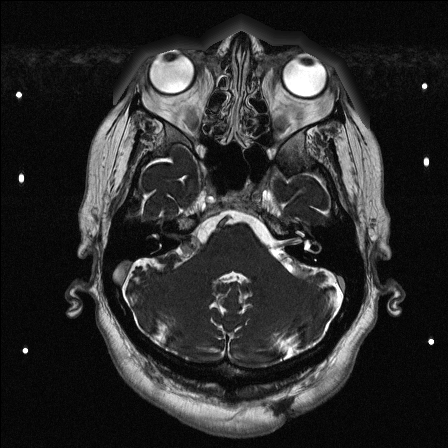
Stereotactic planning MRI (1.5 T), axial, 70-year-old female patient. Standard radiological display.
Slice 27 of 80, thin-slice T2-weighted CISS (1.5 mm spacing, numbered from below).
Findings:
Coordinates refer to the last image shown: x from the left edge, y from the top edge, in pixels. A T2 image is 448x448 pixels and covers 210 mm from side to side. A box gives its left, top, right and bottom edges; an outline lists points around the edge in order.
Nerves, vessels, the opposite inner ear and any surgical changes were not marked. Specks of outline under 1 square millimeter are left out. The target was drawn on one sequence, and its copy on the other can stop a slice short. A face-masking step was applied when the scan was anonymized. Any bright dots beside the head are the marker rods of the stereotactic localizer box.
On the patient's right side there is an acoustic neuroma (vestibular schwannoma): box left=173, top=234, right=200, bottom=254. On this slice it is 14 mm along its longest axis and 9.2 mm across. Compared with the bright fluid it appears gray.
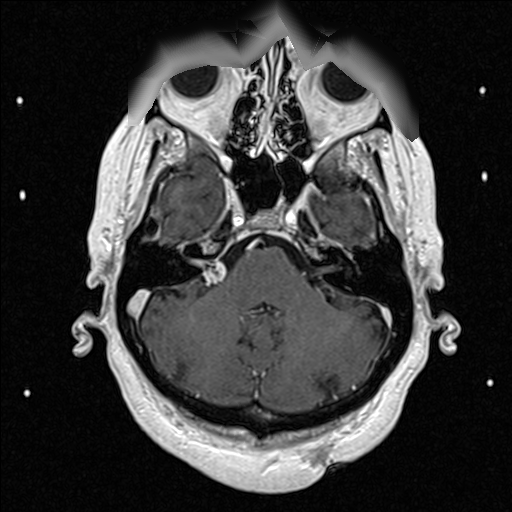
Contrast-enhanced T1-weighted 3D gradient-echo image at about the same level (slice 42 of 120).
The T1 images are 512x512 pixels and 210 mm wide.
Schwannoma, box left=191, top=259, right=227, bottom=284. On this slice it is 16 mm along its longest axis and 9.8 mm across. Enhancement is heterogeneous, with some poorly enhancing parts.
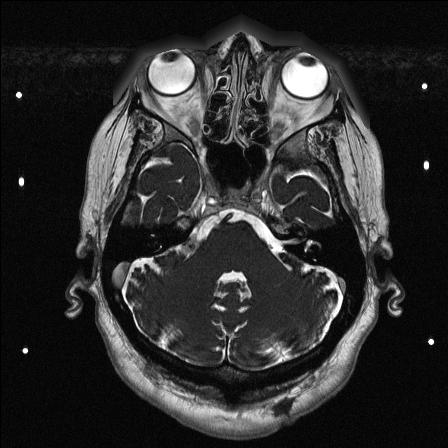
Slice 28 of 80, thin-slice T2-weighted CISS.
Schwannoma, box left=184, top=237, right=198, bottom=252. On this slice it is 7.6 mm along its longest axis and 6.6 mm across.
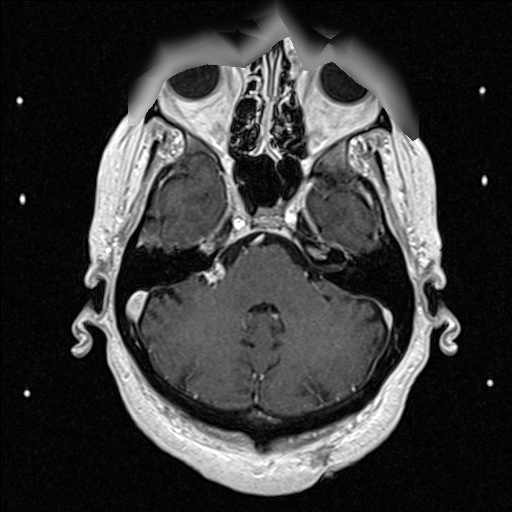
Contrast-enhanced T1-weighted 3D gradient-echo image at about the same level (slice 43 of 120).
Schwannoma, box left=207, top=262, right=225, bottom=280. On this slice it is 8.4 mm along its longest axis and 7.2 mm across. The enhancement is patchy, and part of the lesion stays darker.
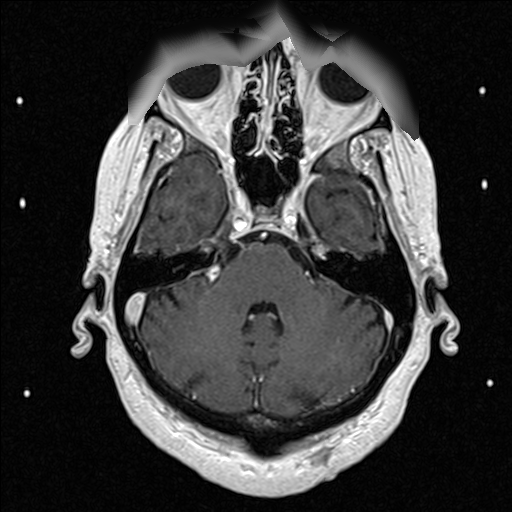
Slice 44 of 120, contrast-enhanced T1-weighted 3D gradient-echo.
Schwannoma, box left=208, top=265, right=220, bottom=277. On this slice it is 5.1 mm along its longest axis and 5 mm across. The lesion enhances. This slice clips the upper edge of the tumor.
IMPRESSION:
These levels pass through the upper part of a right acoustic neuroma (vestibular schwannoma) that spans 9 mm from bottom to top.